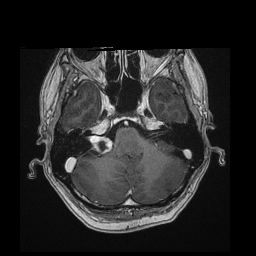
Axial MRI of the internal auditory canals at 1.5 T in a female patient, from routine clinical care. The patient's right is on the left of the image.
Slice 32 of 116, contrast-enhanced T1-weighted (1.5 mm spacing, numbered from below).
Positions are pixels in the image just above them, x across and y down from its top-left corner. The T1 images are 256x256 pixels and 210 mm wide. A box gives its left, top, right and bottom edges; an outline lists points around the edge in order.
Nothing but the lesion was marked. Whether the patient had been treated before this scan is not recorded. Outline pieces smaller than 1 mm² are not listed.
There is a right-sided vestibular schwannoma (acoustic neuroma), outline [86, 137], [91, 142], [91, 144], [93, 145], [95, 150], [99, 154], [106, 154], [111, 151], [112, 146], [113, 146], [113, 142], [109, 138], [107, 138], [105, 136], [97, 136], [97, 135], [92, 135], [92, 136], [87, 136]. Longest in-plane diameter 23 mm, perpendicular width 15 mm. A large part of the lesion stays dark after contrast.
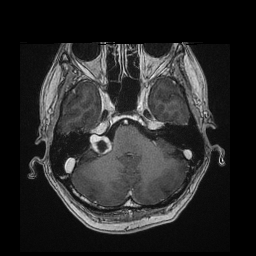
Slice 33 of 116, 1.5 mm higher.
The tumor on this image: outline [91, 135], [91, 137], [89, 139], [90, 147], [91, 147], [91, 149], [93, 149], [96, 152], [96, 154], [98, 156], [105, 155], [112, 150], [112, 143], [110, 142], [109, 138], [107, 136], [99, 136], [97, 134], [92, 134]. Longest in-plane diameter 21 mm, perpendicular width 18 mm.
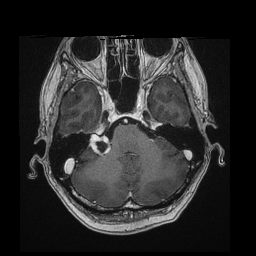
Slice 34 of 116, 1.5 mm higher.
The tumor on this image: outline [90, 135], [91, 137], [89, 140], [89, 146], [93, 149], [95, 154], [100, 155], [100, 156], [107, 155], [112, 149], [112, 146], [110, 144], [110, 140], [108, 139], [108, 137], [107, 136], [100, 137], [98, 134], [95, 134], [95, 133]. Longest in-plane diameter 22 mm, perpendicular width 17 mm.
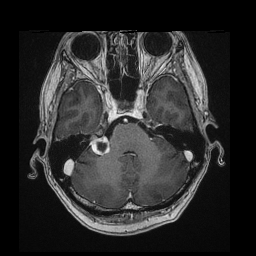
Slice 35 of 116, 1.5 mm higher.
The tumor on this image: outline [93, 135], [91, 137], [91, 141], [90, 141], [90, 146], [91, 146], [92, 152], [94, 152], [96, 155], [106, 155], [110, 151], [110, 143], [109, 143], [107, 137], [103, 136], [102, 138], [98, 138], [97, 136]. Longest in-plane diameter 19 mm, perpendicular width 17 mm.
These levels pass through the middle part of a right vestibular schwannoma (acoustic neuroma) that spans 18 mm from bottom to top.